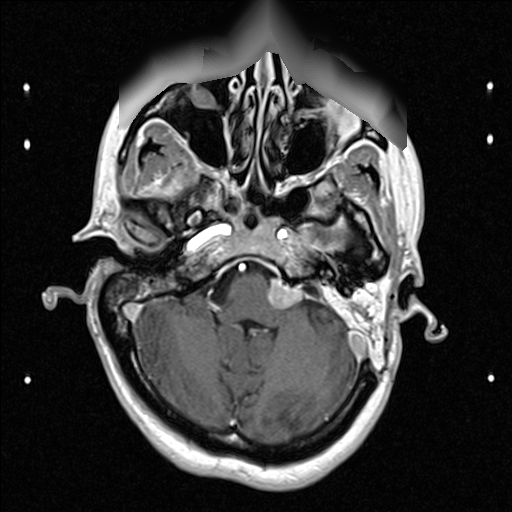
Stereotactic planning MRI (1.5 T), axial, 40-year-old woman. Standard radiological display.
Slice 28 of 120, post-gadolinium T1-weighted (1.5 mm spacing, numbered from below).
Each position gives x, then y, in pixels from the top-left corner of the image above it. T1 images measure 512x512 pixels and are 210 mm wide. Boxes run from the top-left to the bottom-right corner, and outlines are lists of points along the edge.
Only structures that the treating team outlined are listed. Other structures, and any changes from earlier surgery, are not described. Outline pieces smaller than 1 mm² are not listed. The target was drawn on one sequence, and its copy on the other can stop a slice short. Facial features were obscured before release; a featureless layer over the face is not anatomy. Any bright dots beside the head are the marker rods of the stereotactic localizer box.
Acoustic neuroma (vestibular schwannoma) on the left, box [267, 279, 303, 309]. On this slice it is 15 mm along its longest axis and 11 mm across. Enhancement is strong and mostly uniform.
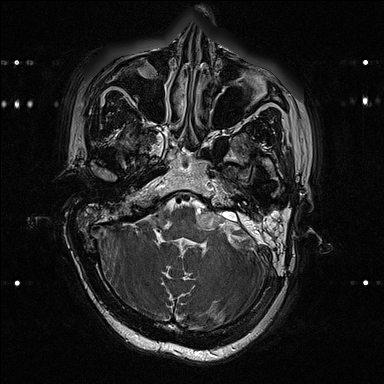
The matching T2-weighted 3D turbo spin-echo slice (16 of 40).
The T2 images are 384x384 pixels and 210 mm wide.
The tumor on this image: box [197, 208, 225, 229]. On this slice it is 15 mm along its longest axis and 12 mm across. It is darker than the cerebrospinal fluid.
This level passes through the middle part of a left acoustic neuroma (vestibular schwannoma) that spans 18 mm from bottom to top.